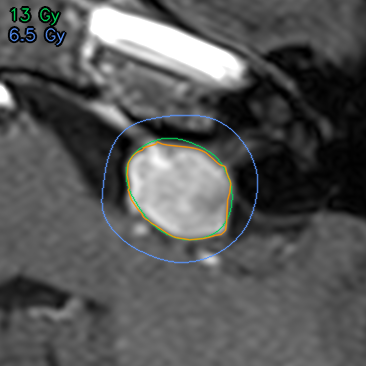
Gamma Knife treatment plan for a 39-year-old female patient, shown on enlarged axial MRI (50 mm across). The patient's right is on the left of the image.
Lower level, contrast-enhanced T1-weighted 3D gradient-echo.
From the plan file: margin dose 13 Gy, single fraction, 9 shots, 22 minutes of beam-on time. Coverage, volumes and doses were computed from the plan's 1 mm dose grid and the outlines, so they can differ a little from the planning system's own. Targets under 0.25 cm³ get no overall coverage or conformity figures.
A left vestibular schwannoma is outlined in orange. The prescription dose of 13 Gy is drawn in green and the 6.5 Gy isodose in blue. On this slice about 98% of the target is inside the prescription isodose.
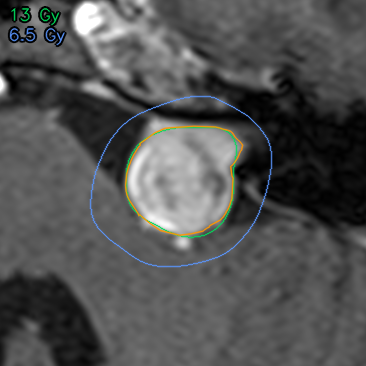
Level of the largest cross-section, contrast-enhanced T1-weighted 3D gradient-echo.
On this slice about 98% of the target is inside the prescription isodose.
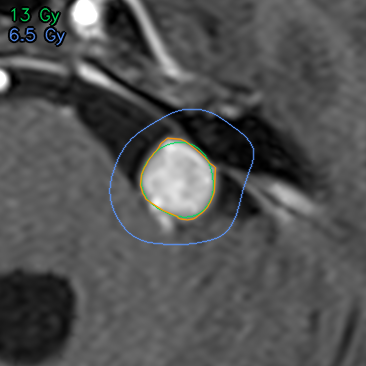
Contrast-enhanced T1-weighted 3D gradient-echo, upper part of the target.
On this slice about 94% of the target is inside the prescription isodose.
Target 1.9 cm³; prescription isodose volume 1.9 cm³; coverage ~97%; selectivity ~0.93; Paddick conformity index ~0.90; gradient index ~2.7; maximum dose ~20 Gy (prescription at the 64% isodose).